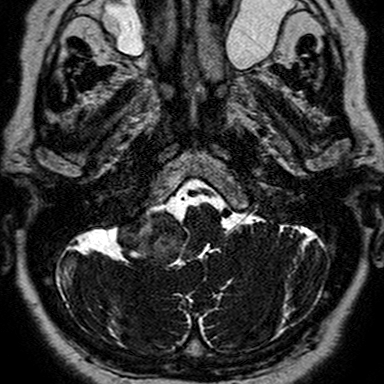
Routine clinical MRI of the inner ear region (axial, 1.5 T), female patient; right side of the patient on the left.
Heavily T2-weighted, slice 29 of 90 (counted upward, 0.6 mm apart).
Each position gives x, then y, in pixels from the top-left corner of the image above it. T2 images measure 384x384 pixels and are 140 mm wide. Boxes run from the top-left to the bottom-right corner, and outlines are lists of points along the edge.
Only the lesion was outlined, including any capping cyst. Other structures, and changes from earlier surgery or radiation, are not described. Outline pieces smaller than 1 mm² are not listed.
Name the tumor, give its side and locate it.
There is a right-sided vestibular schwannoma (acoustic neuroma), box (x1=108 y1=212 x2=187 y2=269). On this slice it is 29 mm along its longest axis and 21 mm across. Compared with the bright fluid it appears gray.
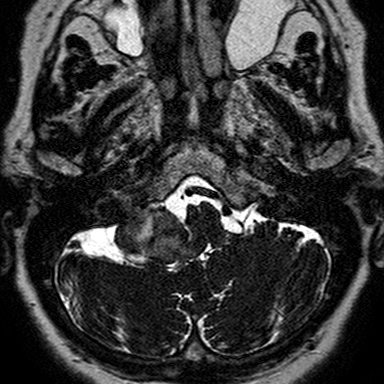
1.2 mm higher: slice 31/90.
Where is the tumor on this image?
Schwannoma, box (x1=107 y1=197 x2=189 y2=265). On this slice it is 32 mm along its longest axis and 23 mm across.
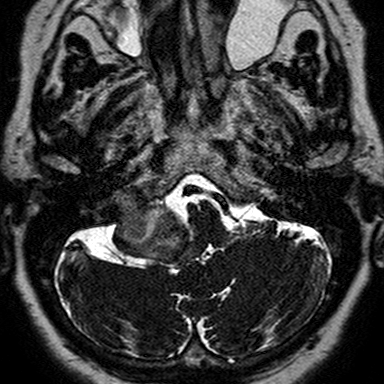
1.2 mm higher: slice 33/90.
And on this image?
Schwannoma, box (x1=106 y1=190 x2=189 y2=265). On this slice it is 34 mm along its longest axis and 26 mm across. Compared with the bright fluid it appears gray.
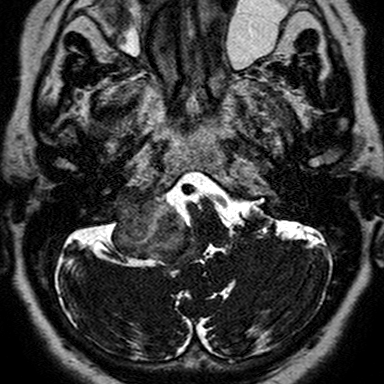
1.2 mm higher: slice 35/90.
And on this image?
Schwannoma, box (x1=106 y1=188 x2=189 y2=267). On this slice it is 33 mm along its longest axis and 27 mm across.
These levels pass through the lower part of a right vestibular schwannoma (acoustic neuroma) that spans 32 mm from bottom to top.